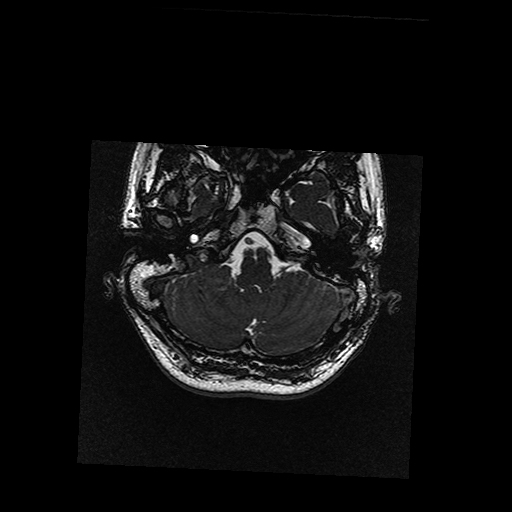
Routine MRI of the internal auditory meatuses and cerebellopontine angles, axial plane, 1.5 T, male patient. The patient's left is on the viewer's right.
Heavily T2-weighted 3D FIESTA, slice 74 of 144 (counted upward, 0.4 mm apart).
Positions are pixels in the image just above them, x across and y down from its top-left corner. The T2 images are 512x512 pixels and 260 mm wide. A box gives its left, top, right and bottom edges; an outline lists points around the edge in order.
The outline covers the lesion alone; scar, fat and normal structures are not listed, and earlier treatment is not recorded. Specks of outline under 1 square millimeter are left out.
Right acoustic neuroma (vestibular schwannoma): outline [204,270], [204,272], [202,273], [202,279], [204,284], [208,287], [221,288], [225,287], [230,282], [231,274], [229,273], [229,269], [227,267], [210,265]. Longest in-plane diameter 15 mm, perpendicular width 12 mm. Compared with the bright fluid it appears gray.
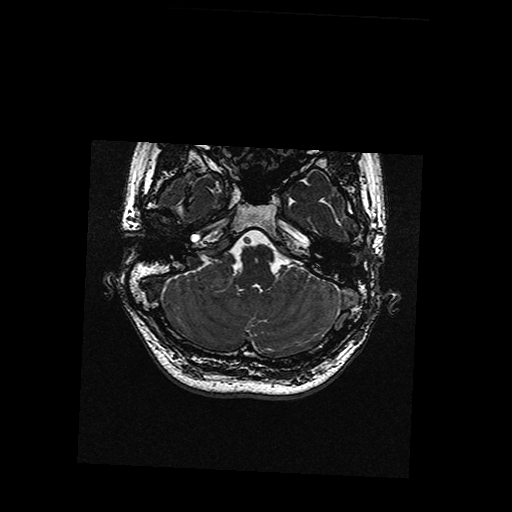
Slice 77 of 144.
The tumor on this image: outline [230,254], [223,257], [223,262], [209,265], [199,273], [199,279], [201,279], [201,282], [210,291], [217,292], [223,290], [232,283], [234,275], [230,269], [230,265], [233,264], [233,257]. Longest in-plane diameter 21 mm, perpendicular width 17 mm.
These levels pass through the lower part of the tumor, which is 24 mm tall in all.